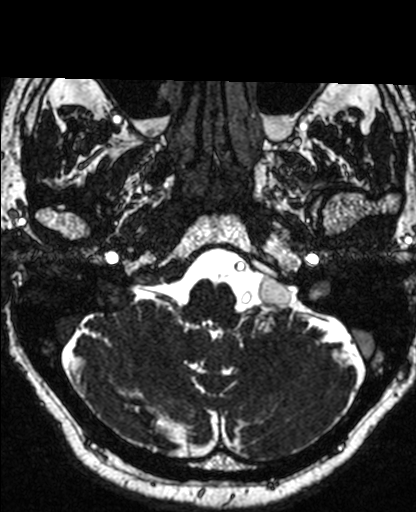
Routine clinical MRI of the inner ear region (axial, 1.5 T), male patient; right side of the patient on the left.
Thin-slice T2-weighted CISS image, slice 22/64 from the bottom; slice spacing 0.7 mm.
FINDINGS:
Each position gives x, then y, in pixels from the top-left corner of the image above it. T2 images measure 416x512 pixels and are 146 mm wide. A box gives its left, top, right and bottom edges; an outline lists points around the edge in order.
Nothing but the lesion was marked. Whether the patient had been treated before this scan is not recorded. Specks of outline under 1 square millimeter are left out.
On the patient's left side there is a vestibular schwannoma (acoustic neuroma): box [260, 277, 291, 308]. Longest in-plane diameter 13 mm, perpendicular width 10 mm. Its signal is lower than that of CSF on this sequence.
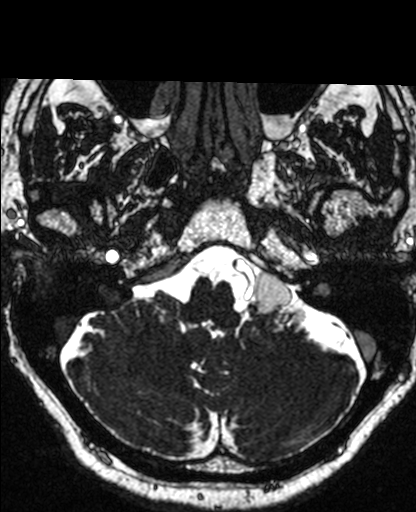
Slice 24 of 64.
Schwannoma, 2 parts, box [257, 272, 291, 314]; box [294, 309, 305, 321]. Compared with the bright fluid it appears gray.
Summary:
These levels pass through the lower part of the tumor, which is 22 mm tall in all.